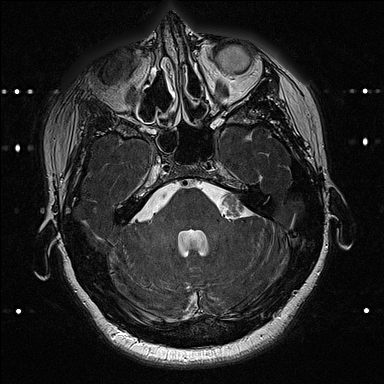
39-year-old female patient. Axial 1.5 T MRI through the skull base and posterior fossa, done to plan Gamma Knife treatment; right side of the patient on the left.
T2-weighted 3D turbo spin-echo image, slice 22/40 from the bottom; slice spacing 1.5 mm.
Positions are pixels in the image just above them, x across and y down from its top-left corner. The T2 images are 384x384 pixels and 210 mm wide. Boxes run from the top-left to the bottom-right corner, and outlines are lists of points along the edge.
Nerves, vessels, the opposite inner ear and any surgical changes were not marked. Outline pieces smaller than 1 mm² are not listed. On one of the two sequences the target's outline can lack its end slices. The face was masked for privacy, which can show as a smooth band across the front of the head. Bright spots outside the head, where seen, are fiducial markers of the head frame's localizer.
On the patient's left side there is a vestibular schwannoma: box left=219, top=194, right=243, bottom=219. It measures 14 x 13 mm on this slice (longest diameter and the width at right angles to it).
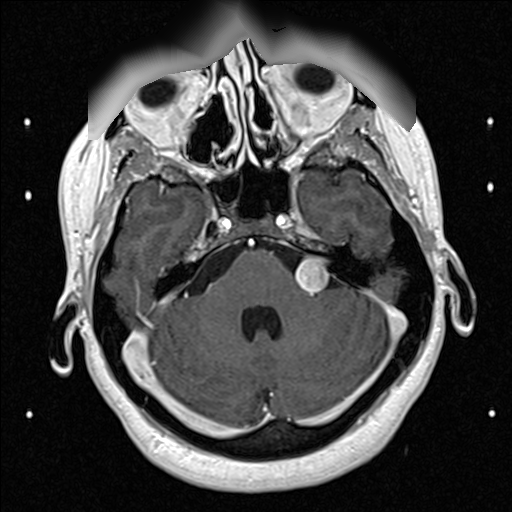
The matching post-gadolinium T1-weighted slice (39 of 120).
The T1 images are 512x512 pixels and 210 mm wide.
Tumor: box left=295, top=257, right=329, bottom=292. It measures 15 x 14 mm on this slice (longest diameter and the width at right angles to it). It enhances and is brighter than brain.
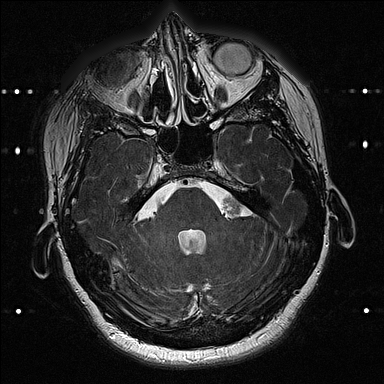
Slice 23 of 40, T2-weighted 3D turbo spin-echo.
Tumor: box left=221, top=195, right=241, bottom=218. It measures 13 x 12 mm on this slice (longest diameter and the width at right angles to it).
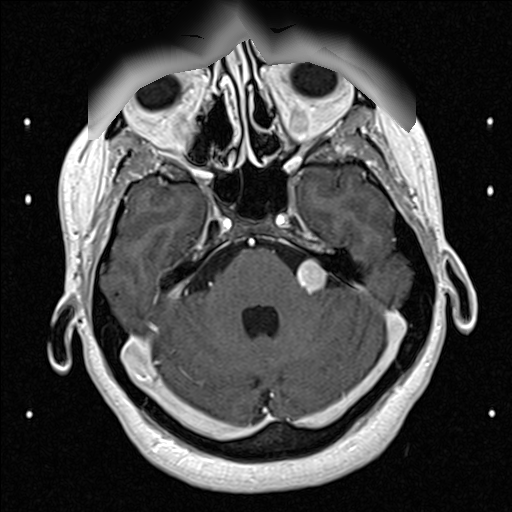
The matching post-gadolinium T1-weighted slice (40 of 120).
Tumor: box left=297, top=259, right=327, bottom=291. It measures 14 x 12 mm on this slice (longest diameter and the width at right angles to it). Enhancement is strong and mostly uniform.
These levels pass through the upper part of a left vestibular schwannoma that spans 16 mm from bottom to top.